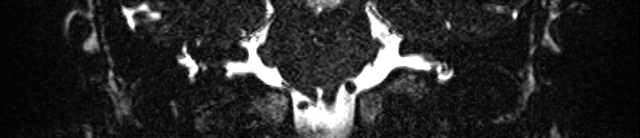
Routine clinical MRI of the inner ear region (coronal, 1.5 T), man; right side of the patient on the left. These are multiplanar reformats.
Slice 36 of 72, thin-slice T2-weighted (0.4 mm spacing, numbered from anterior to posterior).
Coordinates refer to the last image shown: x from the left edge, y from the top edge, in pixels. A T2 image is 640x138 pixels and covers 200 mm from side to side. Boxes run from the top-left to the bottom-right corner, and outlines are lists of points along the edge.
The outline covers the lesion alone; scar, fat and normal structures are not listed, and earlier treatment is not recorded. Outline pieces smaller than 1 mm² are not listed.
Vestibular schwannoma (acoustic neuroma) on the right, box [205, 62, 226, 76]. It measures 7.7 x 5.8 mm on this slice (longest diameter and the width at right angles to it).
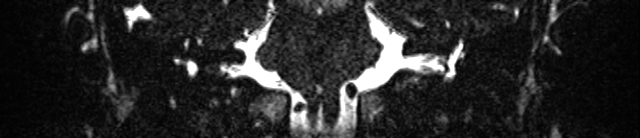
1.2 mm further back: slice 39/72.
Schwannoma, box [209, 64, 220, 71]. It measures 4 x 3.2 mm on this slice (longest diameter and the width at right angles to it).
Largest coronal size 7.7 x 5.8 mm, anteroposterior extent 5.6 mm, volume 0.07 cm³ (from the outlines on all slices).